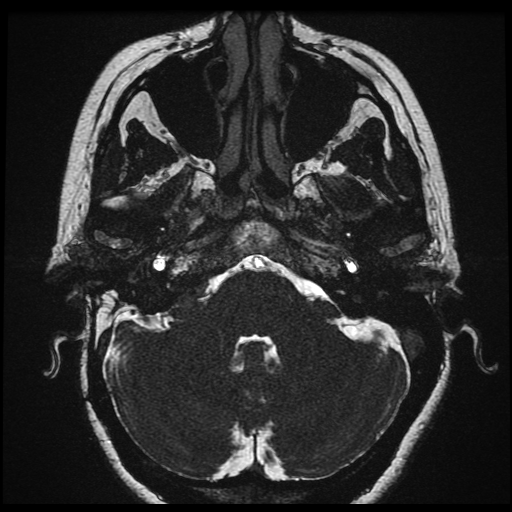
Routine clinical MRI of the inner ear region (axial, 1.5 T), female patient; right side of the patient on the left.
Heavily T2-weighted 3D FIESTA image, slice 34/84 from the bottom; slice spacing 0.5 mm.
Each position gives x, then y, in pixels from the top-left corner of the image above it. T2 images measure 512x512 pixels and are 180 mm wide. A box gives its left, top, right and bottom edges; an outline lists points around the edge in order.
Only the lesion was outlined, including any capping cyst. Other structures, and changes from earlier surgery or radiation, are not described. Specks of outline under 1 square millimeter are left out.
There is a right-sided vestibular schwannoma (acoustic neuroma), outline (208 282), (206 280), (203 280), (197 285), (193 286), (191 289), (186 289), (181 295), (181 297), (178 299), (177 304), (183 308), (194 308), (196 306), (195 302), (196 297), (203 291). Longest in-plane diameter 13 mm, perpendicular width 7 mm. It is darker than the cerebrospinal fluid.
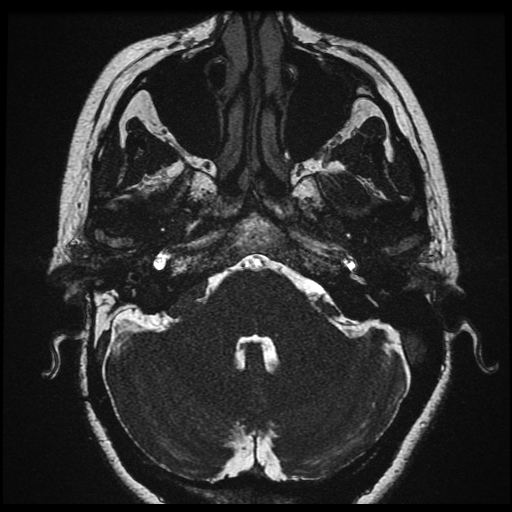
Slice 36 of 84.
Tumor: outline (208 283), (206 281), (202 281), (190 286), (178 298), (178 300), (174 303), (174 306), (176 308), (183 306), (193 306), (195 304), (196 298), (202 298), (206 294), (205 287), (208 285). Longest in-plane diameter 14 mm, perpendicular width 6.4 mm.
These levels pass through the lower part of a right vestibular schwannoma (acoustic neuroma) that spans 20 mm from bottom to top.